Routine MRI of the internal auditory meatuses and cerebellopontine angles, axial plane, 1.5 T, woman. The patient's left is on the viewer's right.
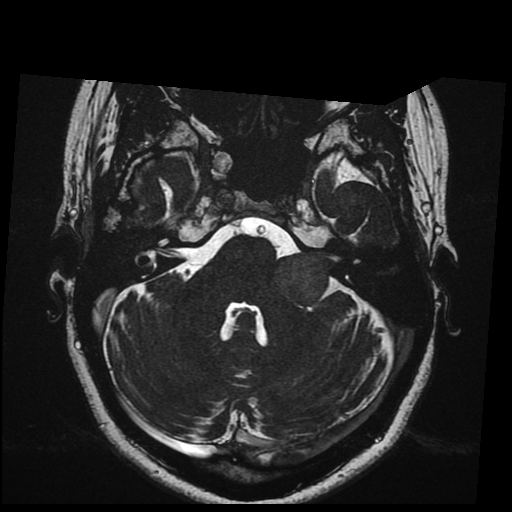
FIESTA, slice 40 of 68 (counted upward, 0.5 mm apart).
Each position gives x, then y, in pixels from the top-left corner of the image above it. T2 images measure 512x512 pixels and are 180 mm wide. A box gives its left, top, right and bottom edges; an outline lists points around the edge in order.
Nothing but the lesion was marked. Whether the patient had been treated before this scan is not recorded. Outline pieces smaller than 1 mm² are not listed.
Acoustic neuroma (vestibular schwannoma) on the left, outline (277,259), (272,269), (272,282), (281,296), (300,306), (311,306), (322,298), (327,290), (329,275), (336,265), (336,261), (330,258), (330,254), (322,252), (293,253). On this slice it is 24 mm along its longest axis and 20 mm across. Its signal is lower than that of CSF on this sequence.
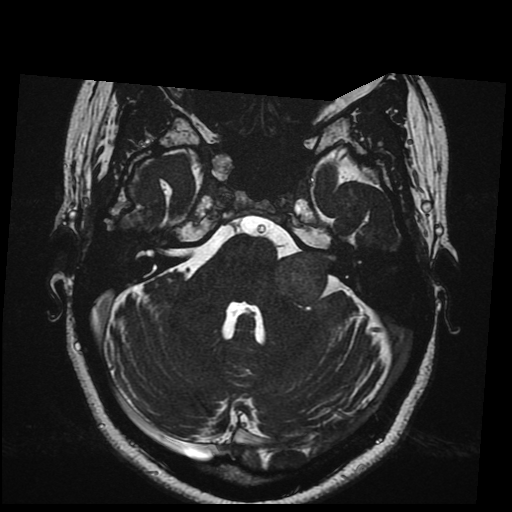
Slice 42 of 68.
Schwannoma, outline (319,252), (296,252), (278,260), (275,271), (276,284), (283,297), (303,306), (312,304), (319,298), (328,283), (328,270), (333,265), (327,256). On this slice it is 22 mm along its longest axis and 19 mm across. Compared with the bright fluid it appears gray.
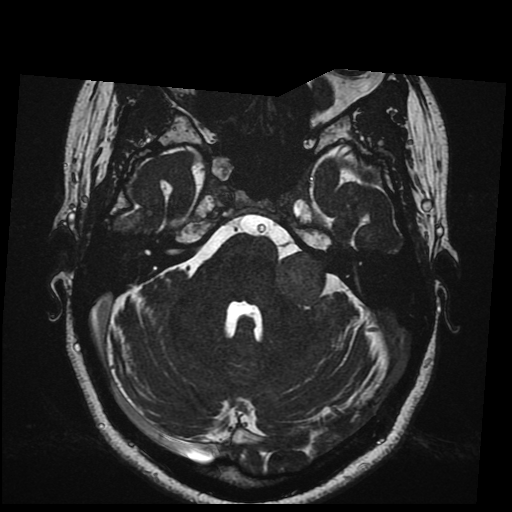
Slice 44 of 68.
Schwannoma, outline (330,256), (317,258), (307,252), (296,252), (284,257), (277,263), (275,270), (275,286), (278,292), (296,305), (305,306), (313,303), (325,288), (326,271), (331,264). On this slice it is 22 mm along its longest axis and 19 mm across.
These levels pass through the middle part of the tumor, which is 20 mm tall in all.